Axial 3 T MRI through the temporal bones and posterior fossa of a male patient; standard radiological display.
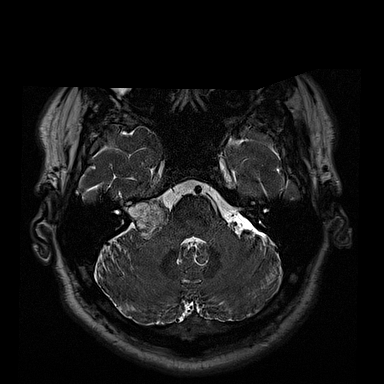
High-resolution T2-weighted (SPACE) image, slice 28/60 from the bottom; slice spacing 0.5 mm.
FINDINGS:
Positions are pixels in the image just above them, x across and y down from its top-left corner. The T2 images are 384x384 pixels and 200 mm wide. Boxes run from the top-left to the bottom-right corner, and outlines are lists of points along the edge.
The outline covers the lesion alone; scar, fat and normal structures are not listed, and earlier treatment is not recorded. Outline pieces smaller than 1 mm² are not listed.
On the patient's right side there is an acoustic neuroma (vestibular schwannoma): box left=128, top=201, right=171, bottom=240. It measures 23 x 21 mm on this slice (longest diameter and the width at right angles to it). Its signal is lower than that of CSF on this sequence.
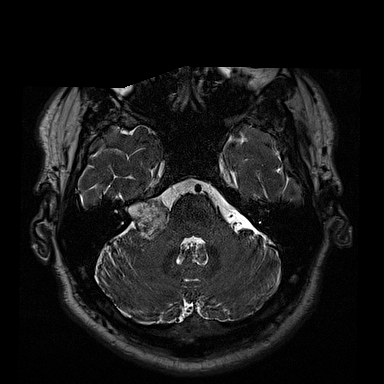
Slice 30 of 60.
Tumor: box left=127, top=196, right=171, bottom=239. It measures 24 x 23 mm on this slice (longest diameter and the width at right angles to it). Its signal is lower than that of CSF on this sequence.
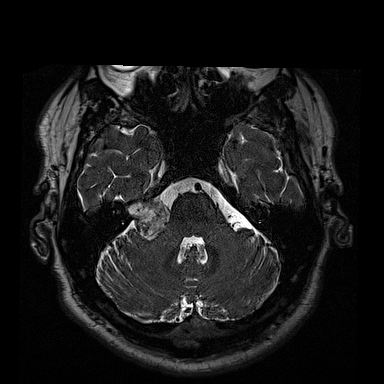
Slice 32 of 60.
Tumor: box left=125, top=198, right=171, bottom=240. It measures 24 x 23 mm on this slice (longest diameter and the width at right angles to it).
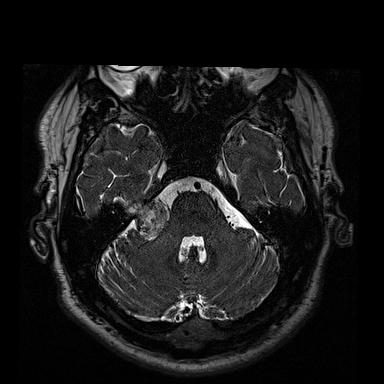
Slice 34 of 60.
Tumor: box left=128, top=199, right=170, bottom=239. It measures 23 x 22 mm on this slice (longest diameter and the width at right angles to it). It is darker than the cerebrospinal fluid.
Impression:
These levels pass through the middle part of the tumor, which is 22 mm tall in all.